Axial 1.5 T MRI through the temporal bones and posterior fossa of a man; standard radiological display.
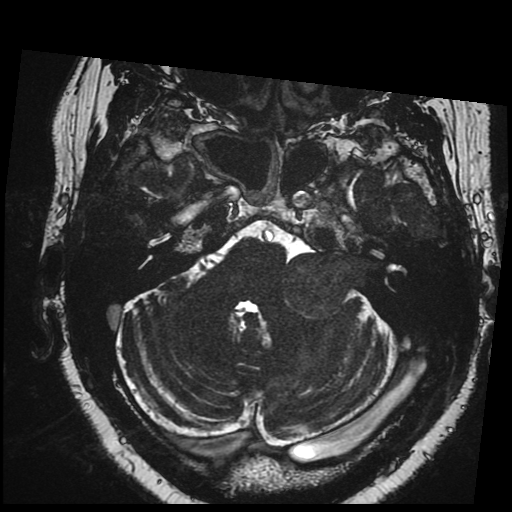
Heavily T2-weighted 3D FIESTA image, slice 32/64 from the bottom; slice spacing 0.5 mm.
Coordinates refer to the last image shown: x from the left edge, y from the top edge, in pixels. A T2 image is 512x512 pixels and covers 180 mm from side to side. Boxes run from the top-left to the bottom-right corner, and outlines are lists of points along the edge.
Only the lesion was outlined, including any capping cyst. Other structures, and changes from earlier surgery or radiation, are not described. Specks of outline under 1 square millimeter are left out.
Vestibular schwannoma (acoustic neuroma) on the left, outline (381 262), (353 257), (340 251), (325 255), (300 254), (284 265), (282 292), (285 303), (303 320), (322 320), (336 312), (349 290), (361 287), (365 273), (380 266). Longest in-plane diameter 37 mm, perpendicular width 24 mm. Its signal is lower than that of CSF on this sequence.
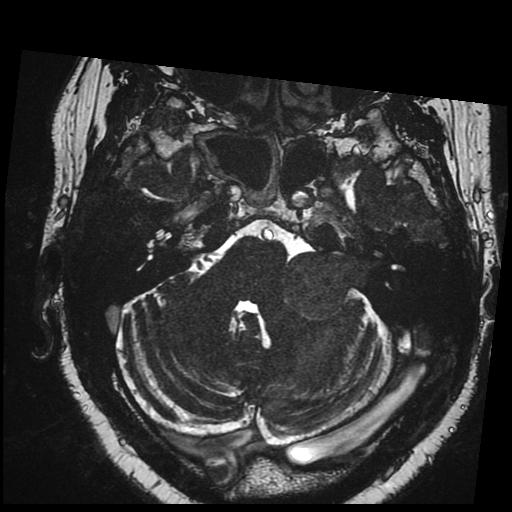
1 mm higher: slice 34/64.
Tumor: outline (282 296), (305 318), (327 320), (338 312), (350 290), (365 287), (369 275), (380 268), (382 262), (336 253), (296 254), (286 264), (282 276). Longest in-plane diameter 37 mm, perpendicular width 25 mm.
These levels pass through the middle part of a left vestibular schwannoma (acoustic neuroma) that spans 26 mm from bottom to top.